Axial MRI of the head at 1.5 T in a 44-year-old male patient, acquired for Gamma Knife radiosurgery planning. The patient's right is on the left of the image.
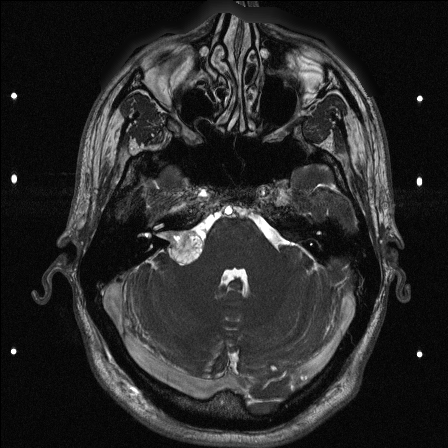
CISS image, slice 16/80 from the bottom; slice spacing 1.5 mm.
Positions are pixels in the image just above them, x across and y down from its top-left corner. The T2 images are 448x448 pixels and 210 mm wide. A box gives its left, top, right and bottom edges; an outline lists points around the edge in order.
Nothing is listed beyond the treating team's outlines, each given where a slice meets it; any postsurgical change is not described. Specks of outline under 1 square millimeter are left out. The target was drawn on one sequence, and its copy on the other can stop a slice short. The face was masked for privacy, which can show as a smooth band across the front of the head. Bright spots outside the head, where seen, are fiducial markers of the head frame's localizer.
Vestibular schwannoma on the right, outline [202,254], [191,264], [176,262], [171,256], [170,242], [167,236], [167,234], [177,232], [190,232], [195,234], [204,242]. It measures 19 x 16 mm on this slice (longest diameter and the width at right angles to it).
Right cochlea: box {"left": 154, "top": 223, "right": 163, "bottom": 230}.
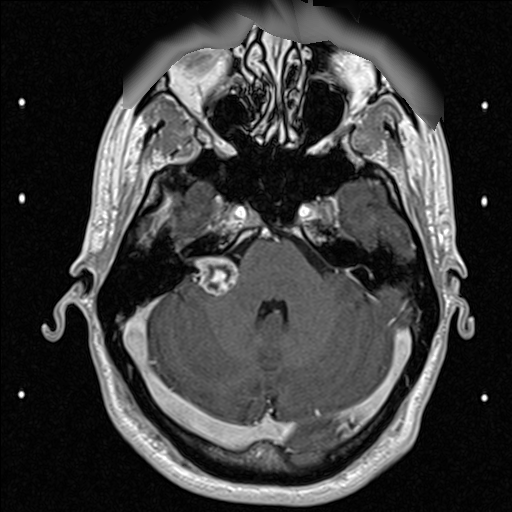
The matching post-gadolinium T1-weighted slice (45 of 120).
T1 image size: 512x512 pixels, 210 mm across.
Schwannoma, outline [236,284], [221,296], [207,293], [201,286], [199,269], [195,265], [195,261], [206,257], [228,259], [238,270]. It measures 19 x 16 mm on this slice (longest diameter and the width at right angles to it). It is largely non-enhancing inside, a cystic-looking pattern.
Right cochlea: box {"left": 182, "top": 249, "right": 191, "bottom": 255}.
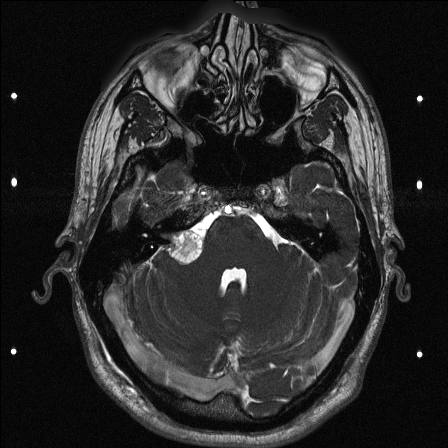
Next slice up, CISS (17 of 80).
Schwannoma, outline [203,242], [202,254], [192,264], [188,265], [181,264], [171,256], [172,237], [177,233], [183,231], [192,231], [199,236]. It measures 16 x 16 mm on this slice (longest diameter and the width at right angles to it).
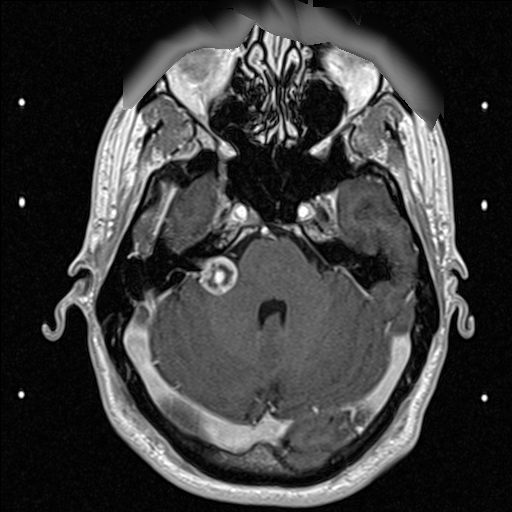
The matching post-gadolinium T1-weighted slice (46 of 120).
Schwannoma, outline [201,284], [201,271], [205,263], [210,259], [221,256], [225,257], [232,261], [237,269], [238,277], [235,284], [224,294], [220,296], [213,295]. It measures 16 x 15 mm on this slice (longest diameter and the width at right angles to it). It enhances unevenly, with darker areas inside.
Right vestibular schwannoma, 19 x 16 mm at its widest on T1, 20 mm craniocaudally; volume 2.2 cm³.
The shortest distance from the tumor to the cochlea, over all slices, is 3.7 mm.